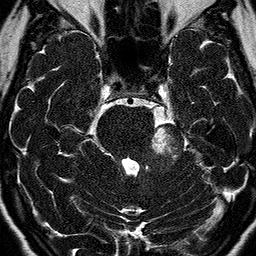
Routine MRI of the internal auditory meatuses and cerebellopontine angles, axial plane, 1.5 T, female patient. The patient's left is on the viewer's right.
Slice 28 of 40, heavily T2-weighted (0.7 mm spacing, numbered from below).
Findings:
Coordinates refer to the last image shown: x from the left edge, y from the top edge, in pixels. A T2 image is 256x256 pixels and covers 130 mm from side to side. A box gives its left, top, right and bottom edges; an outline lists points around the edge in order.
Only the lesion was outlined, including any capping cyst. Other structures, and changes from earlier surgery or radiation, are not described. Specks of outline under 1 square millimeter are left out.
On the patient's left side there is an acoustic neuroma (vestibular schwannoma): outline (157, 126), (156, 130), (154, 130), (153, 137), (151, 139), (151, 148), (156, 153), (162, 156), (167, 156), (170, 158), (181, 157), (184, 150), (183, 134), (172, 124), (166, 123). It measures 20 x 17 mm on this slice (longest diameter and the width at right angles to it).
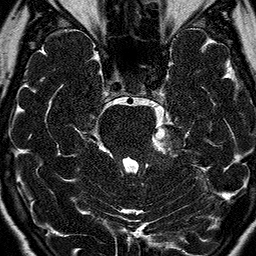
Slice 30 of 40.
The tumor on this image: outline (154, 129), (152, 135), (152, 145), (156, 152), (161, 152), (162, 154), (169, 157), (177, 157), (183, 152), (186, 143), (186, 134), (183, 129), (169, 124), (161, 125), (157, 129). It measures 19 x 18 mm on this slice (longest diameter and the width at right angles to it).
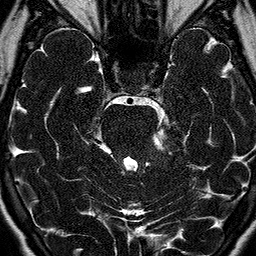
Slice 32 of 40.
The tumor on this image: outline (174, 124), (170, 125), (170, 127), (165, 127), (165, 125), (159, 126), (153, 133), (153, 136), (151, 136), (151, 146), (162, 154), (175, 155), (180, 151), (183, 145), (184, 138), (182, 138), (178, 128). It measures 17 x 16 mm on this slice (longest diameter and the width at right angles to it).
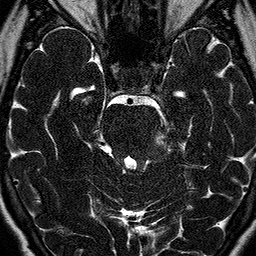
Slice 34 of 40.
The tumor on this image: outline (160, 127), (155, 135), (156, 144), (167, 152), (174, 151), (174, 149), (176, 149), (176, 147), (179, 144), (179, 141), (180, 141), (180, 131), (179, 131), (179, 129), (177, 127), (168, 127), (168, 128). It measures 14 x 14 mm on this slice (longest diameter and the width at right angles to it). Its signal is lower than that of CSF on this sequence.
Summary:
These levels pass through the upper part of the tumor, which is 21 mm tall in all.